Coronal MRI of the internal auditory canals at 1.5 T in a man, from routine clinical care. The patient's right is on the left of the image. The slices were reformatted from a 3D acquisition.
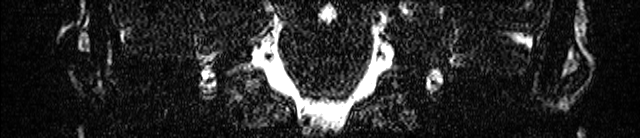
High-resolution T2-weighted (SPACE), slice 31 of 72 (counted from the front, 0.4 mm apart).
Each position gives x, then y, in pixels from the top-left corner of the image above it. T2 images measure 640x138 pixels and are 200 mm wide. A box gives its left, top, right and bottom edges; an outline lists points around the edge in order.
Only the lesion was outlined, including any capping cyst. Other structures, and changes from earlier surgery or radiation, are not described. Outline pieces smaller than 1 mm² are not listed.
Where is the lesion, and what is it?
There is a left-sided vestibular schwannoma, box [410, 69, 427, 82]. It measures 6.4 x 3.2 mm on this slice (longest diameter and the width at right angles to it).
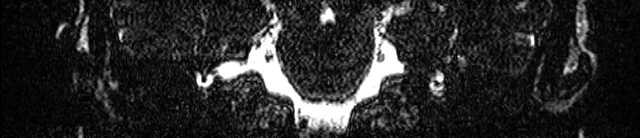
1.2 mm further back: slice 34/72.
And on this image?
Schwannoma, box [404, 63, 432, 84]. It measures 9.8 x 6.9 mm on this slice (longest diameter and the width at right angles to it). Compared with the bright fluid it appears gray.
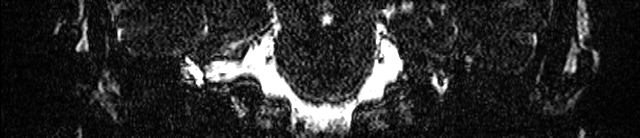
1.2 mm further back: slice 37/72.
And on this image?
Schwannoma, box [403, 61, 433, 85]. It measures 11 x 8.6 mm on this slice (longest diameter and the width at right angles to it).
These levels pass through the front part of a left vestibular schwannoma that spans 10 mm from front to back.